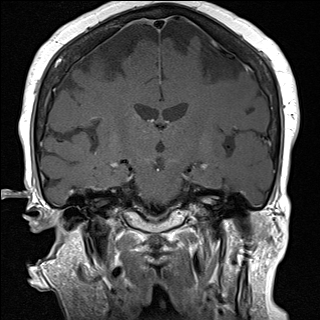
Coronal 3 T MRI through the temporal bones and posterior fossa of a woman; standard radiological display. The slices are somewhat oblique; heights and depths follow the stack.
Slice 6 of 15, contrast-enhanced T1-weighted (2.5 mm spacing, numbered from anterior to posterior).
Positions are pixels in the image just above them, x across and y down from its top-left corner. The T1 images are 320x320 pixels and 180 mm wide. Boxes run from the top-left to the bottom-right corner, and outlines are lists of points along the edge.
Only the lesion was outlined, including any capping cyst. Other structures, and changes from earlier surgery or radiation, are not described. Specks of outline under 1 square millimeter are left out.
There is a left-sided vestibular schwannoma, box left=203, top=196, right=218, bottom=204. Longest in-plane diameter 8.6 mm, perpendicular width 4.4 mm. It enhances and is brighter than brain. This slice clips the front edge of the tumor.
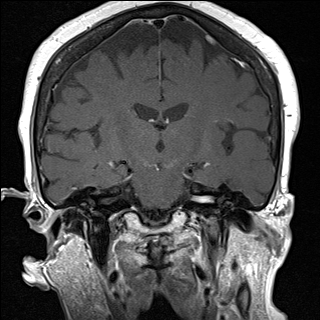
Slice 7 of 15, 2.5 mm further back.
Tumor: box left=192, top=196, right=213, bottom=203. Longest in-plane diameter 12 mm, perpendicular width 5.1 mm.
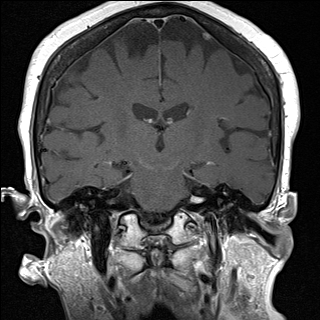
Slice 8 of 15, 2.5 mm further back.
Tumor: box left=190, top=196, right=204, bottom=203. Longest in-plane diameter 8 mm, perpendicular width 5 mm. Enhancement is strong and mostly uniform.
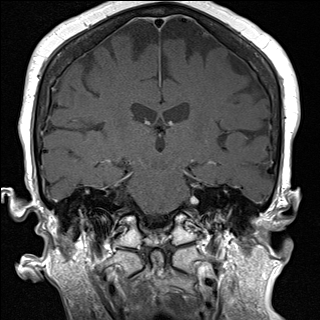
Slice 9 of 15, 2.5 mm further back.
Tumor: box left=190, top=196, right=199, bottom=204. Longest in-plane diameter 6 mm, perpendicular width 5.2 mm. The lesion enhances.
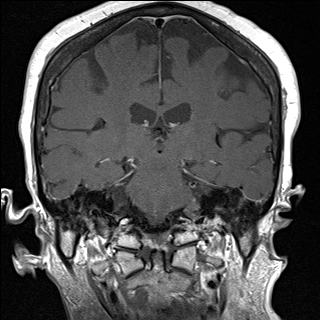
Slice 10 of 15, 2.5 mm further back.
Tumor: box left=191, top=200, right=195, bottom=201. Longest in-plane diameter 2.2 mm, perpendicular width 1 mm. This is the most posterior slice with a tumor outline.
Largest coronal size 12 x 5.1 mm, anteroposterior extent 12 mm, volume 0.26 cm³ (from the outlines on all slices).